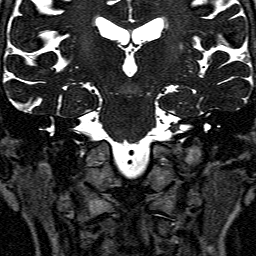
Routine clinical MRI of the inner ear region (coronal, 1 T), female patient; right side of the patient on the left.
Slice 19 of 35, thin-slice T2-weighted (0.7 mm spacing, numbered from anterior to posterior).
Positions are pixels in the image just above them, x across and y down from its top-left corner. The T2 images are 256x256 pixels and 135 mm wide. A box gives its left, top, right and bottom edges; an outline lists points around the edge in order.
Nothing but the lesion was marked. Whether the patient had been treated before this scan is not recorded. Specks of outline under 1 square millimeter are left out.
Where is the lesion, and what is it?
Acoustic neuroma (vestibular schwannoma) on the left, box {"x1": 169, "y1": 121, "x2": 180, "y2": 131}. On this slice it is 6.3 mm along its longest axis and 5.3 mm across.
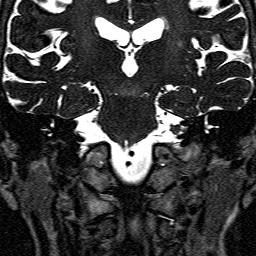
1.4 mm further back: slice 21/35.
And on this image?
Schwannoma, box {"x1": 170, "y1": 124, "x2": 180, "y2": 134}. On this slice it is 6.3 mm along its longest axis and 5.7 mm across.
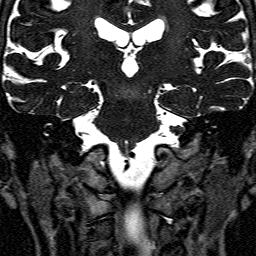
1.4 mm further back: slice 23/35.
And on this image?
Schwannoma, box {"x1": 170, "y1": 127, "x2": 182, "y2": 136}. On this slice it is 6.8 mm along its longest axis and 5.2 mm across.
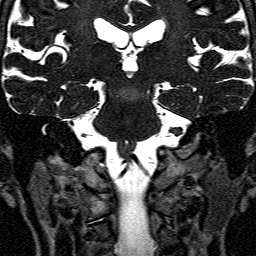
1.4 mm further back: slice 25/35.
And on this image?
Schwannoma, box {"x1": 170, "y1": 127, "x2": 182, "y2": 136}. On this slice it is 7 mm along its longest axis and 5.3 mm across.
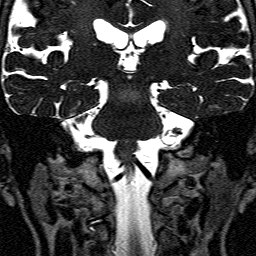
1.4 mm further back: slice 27/35.
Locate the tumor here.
Schwannoma, box {"x1": 173, "y1": 128, "x2": 182, "y2": 134}. On this slice it is 5.2 mm along its longest axis and 4.3 mm across. This slice clips the back edge of the tumor.
These levels pass through most of a left acoustic neuroma (vestibular schwannoma) that spans 9.1 mm from front to back.